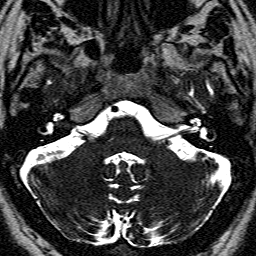
Axial MRI of the internal auditory canals at 1 T in a male patient, from routine clinical care. The patient's right is on the left of the image.
Slice 13 of 30, thin-slice T2-weighted (0.7 mm spacing, numbered from below).
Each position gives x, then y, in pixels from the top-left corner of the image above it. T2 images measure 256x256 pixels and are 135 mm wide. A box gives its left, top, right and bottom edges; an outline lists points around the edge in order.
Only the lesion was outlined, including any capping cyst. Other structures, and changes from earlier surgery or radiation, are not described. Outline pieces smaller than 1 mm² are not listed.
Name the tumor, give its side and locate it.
Right vestibular schwannoma: outline (56 123), (56 126), (62 127), (63 129), (73 129), (75 127), (75 124), (70 124), (67 122), (57 122). It measures 10 x 4 mm on this slice (longest diameter and the width at right angles to it). It is darker than the cerebrospinal fluid.
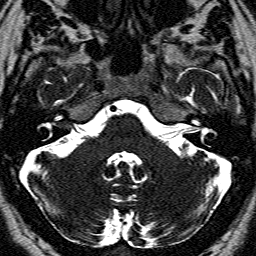
Slice 15 of 30.
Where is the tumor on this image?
The tumor on this image: outline (56 123), (57 126), (60 126), (62 128), (66 128), (68 130), (71 130), (71 128), (73 126), (73 122), (59 121). It measures 9 x 4.5 mm on this slice (longest diameter and the width at right angles to it). It is darker than the cerebrospinal fluid.
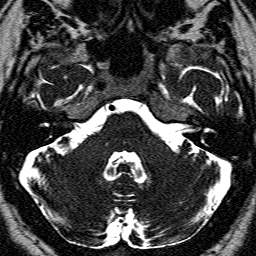
Slice 17 of 30.
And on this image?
The tumor on this image: box {"x1": 56, "y1": 122, "x2": 73, "y2": 128}. It measures 9.1 x 3.7 mm on this slice (longest diameter and the width at right angles to it).
These levels pass through most of the tumor, which is 4.9 mm tall in all.